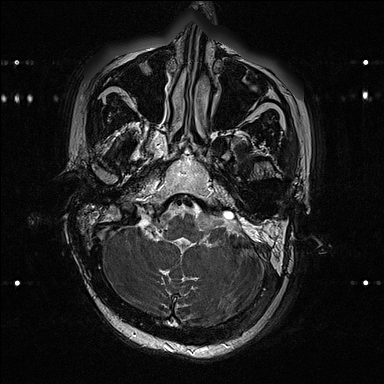
Stereotactic planning MRI (1.5 T), axial, 40-year-old female patient. Standard radiological display.
T2-weighted 3D turbo spin-echo image, slice 14/40 from the bottom; slice spacing 1.5 mm.
FINDINGS:
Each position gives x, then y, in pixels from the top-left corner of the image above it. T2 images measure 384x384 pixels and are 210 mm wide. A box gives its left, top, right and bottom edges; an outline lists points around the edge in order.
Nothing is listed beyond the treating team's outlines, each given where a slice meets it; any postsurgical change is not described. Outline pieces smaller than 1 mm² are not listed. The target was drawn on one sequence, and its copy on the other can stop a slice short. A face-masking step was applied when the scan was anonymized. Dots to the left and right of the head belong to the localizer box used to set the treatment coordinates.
On the patient's left side there is an acoustic neuroma (vestibular schwannoma): box x1=197, y1=210, x2=223, y2=229. Longest in-plane diameter 15 mm, perpendicular width 11 mm. Compared with the bright fluid it appears gray.
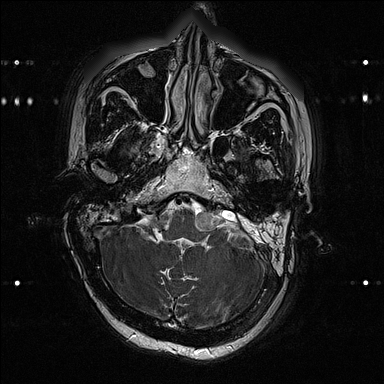
T2-weighted 3D turbo spin-echo, one slice higher (15/40).
Schwannoma, box x1=196, y1=209, x2=226, y2=230. Longest in-plane diameter 16 mm, perpendicular width 11 mm.
Summary:
These levels pass through the lower part of a left acoustic neuroma (vestibular schwannoma) that spans 18 mm from bottom to top.